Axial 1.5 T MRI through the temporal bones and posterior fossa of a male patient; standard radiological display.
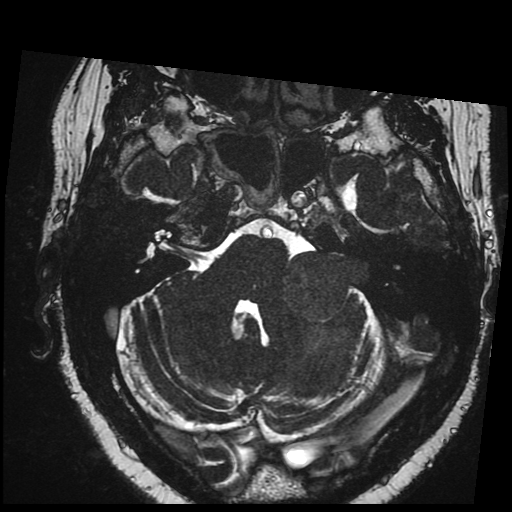
Heavily T2-weighted 3D FIESTA image, slice 37/64 from the bottom; slice spacing 0.5 mm.
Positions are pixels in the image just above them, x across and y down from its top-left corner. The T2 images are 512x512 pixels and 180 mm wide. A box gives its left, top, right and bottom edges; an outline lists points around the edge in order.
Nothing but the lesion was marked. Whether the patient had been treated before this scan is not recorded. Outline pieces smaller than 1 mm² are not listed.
There is a left-sided vestibular schwannoma, box (x1=282 y1=251 x2=370 y2=322). It measures 32 x 26 mm on this slice (longest diameter and the width at right angles to it). Its signal is lower than that of CSF on this sequence.
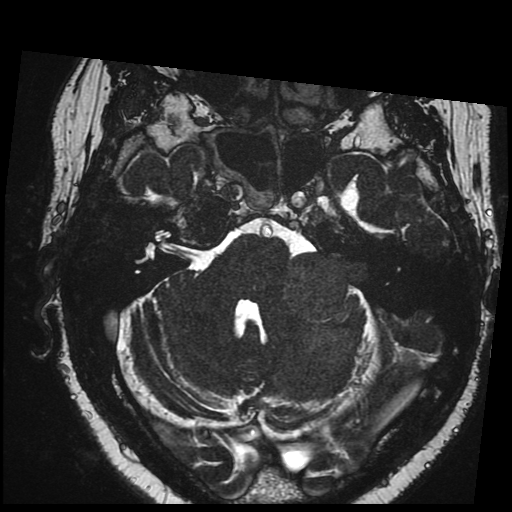
Slice 39 of 64, 1 mm higher.
Tumor: box (x1=283 y1=251 x2=367 y2=324). It measures 32 x 27 mm on this slice (longest diameter and the width at right angles to it). Its signal is lower than that of CSF on this sequence.
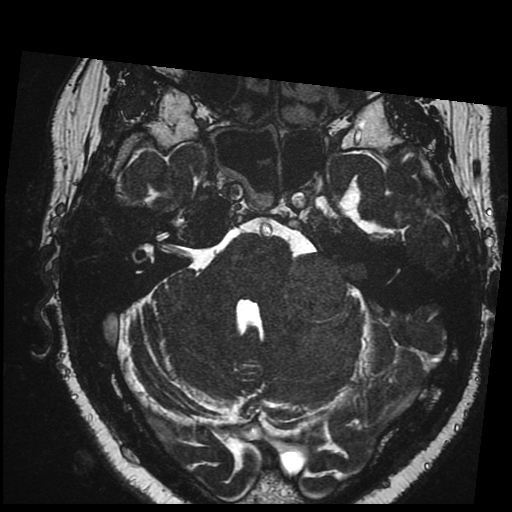
Slice 41 of 64, 1 mm higher.
Tumor: box (x1=284 y1=252 x2=366 y2=321). It measures 30 x 25 mm on this slice (longest diameter and the width at right angles to it).
These levels pass through the middle part of the tumor, which is 26 mm tall in all.